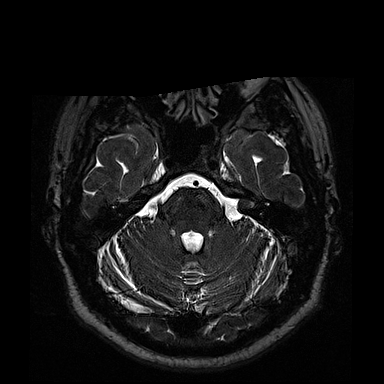
Axial MRI of the internal auditory canals at 3 T in a man, from routine clinical care. The patient's right is on the left of the image.
High-resolution T2-weighted (SPACE) image, slice 36/56 from the bottom; slice spacing 0.6 mm.
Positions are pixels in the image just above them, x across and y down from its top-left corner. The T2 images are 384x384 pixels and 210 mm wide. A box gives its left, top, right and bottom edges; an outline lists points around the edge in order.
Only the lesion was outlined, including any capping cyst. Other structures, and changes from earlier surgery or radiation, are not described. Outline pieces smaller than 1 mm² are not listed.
There is a left-sided vestibular schwannoma, outline (239,200), (238,206), (241,209), (250,209), (250,208), (252,208), (250,201), (248,201), (248,200). Longest in-plane diameter 8.3 mm, perpendicular width 6.2 mm. Its signal is lower than that of CSF on this sequence.
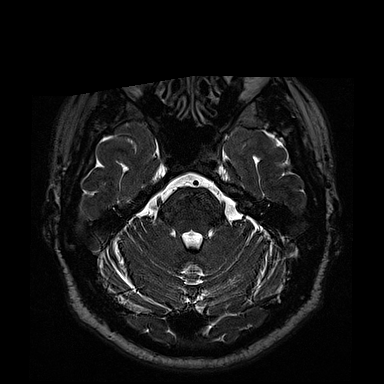
Slice 38 of 56.
Tumor: box (x1=237 y1=202 x2=249 y2=206). Longest in-plane diameter 6.7 mm, perpendicular width 3.3 mm. This is the highest slice with a tumor outline.
These levels pass through the upper part of a left vestibular schwannoma that spans 7.1 mm from bottom to top.